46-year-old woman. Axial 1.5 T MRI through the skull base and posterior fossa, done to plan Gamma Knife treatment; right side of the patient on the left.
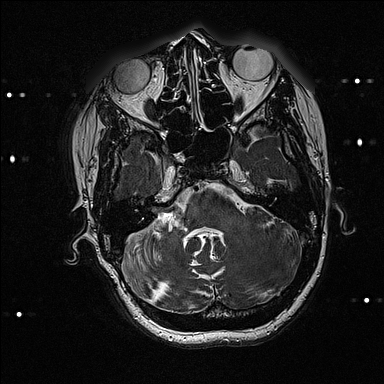
T2-weighted 3D turbo spin-echo image, slice 26/40 from the bottom; slice spacing 1.5 mm.
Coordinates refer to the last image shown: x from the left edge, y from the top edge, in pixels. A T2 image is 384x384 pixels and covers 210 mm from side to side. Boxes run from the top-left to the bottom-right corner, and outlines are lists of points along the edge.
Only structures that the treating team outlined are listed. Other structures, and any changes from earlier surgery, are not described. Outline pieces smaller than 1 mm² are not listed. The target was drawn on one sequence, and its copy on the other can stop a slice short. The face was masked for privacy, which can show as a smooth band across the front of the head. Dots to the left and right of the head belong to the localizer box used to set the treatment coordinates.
Right vestibular schwannoma: box [154, 204, 183, 217]. It measures 16 x 7.1 mm on this slice (longest diameter and the width at right angles to it). It is darker than the cerebrospinal fluid.
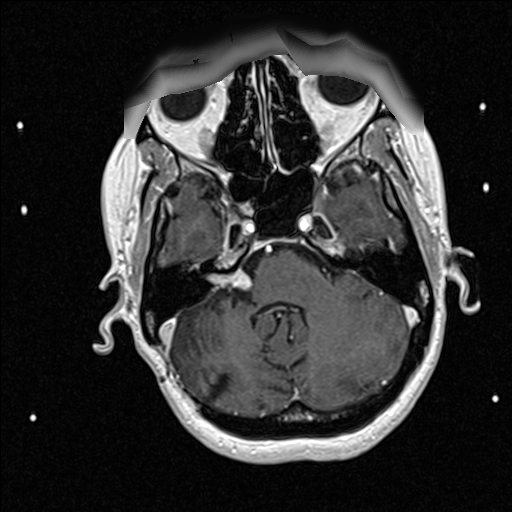
Nearly the same level, T1-weighted with contrast, slice 38/120.
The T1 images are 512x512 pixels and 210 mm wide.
Tumor: box [207, 271, 252, 290]. It measures 18 x 7.9 mm on this slice (longest diameter and the width at right angles to it). The lesion enhances.
This level passes through the middle part of a right vestibular schwannoma that spans 12 mm from bottom to top.